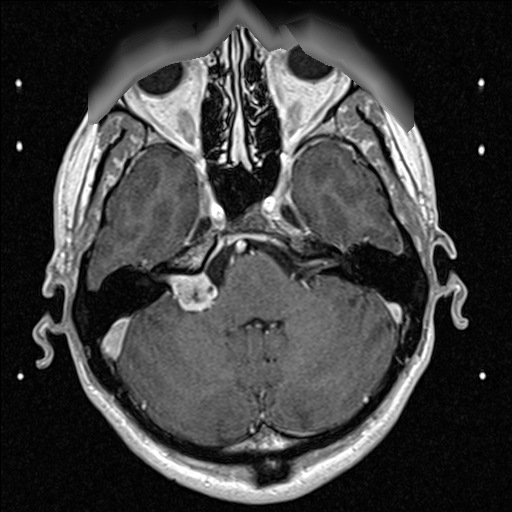
Axial MRI of the head at 1.5 T in a 55-year-old male patient, acquired for Gamma Knife radiosurgery planning. The patient's right is on the left of the image.
Slice 45 of 120, T1-weighted with contrast (1.5 mm spacing, numbered from below).
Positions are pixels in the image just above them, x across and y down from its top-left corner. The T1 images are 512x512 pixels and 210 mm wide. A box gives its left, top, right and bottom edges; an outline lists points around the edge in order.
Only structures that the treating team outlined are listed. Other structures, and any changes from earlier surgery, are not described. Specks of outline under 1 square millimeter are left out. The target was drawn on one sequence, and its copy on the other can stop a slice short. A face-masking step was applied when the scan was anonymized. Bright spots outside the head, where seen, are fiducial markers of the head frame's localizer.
Vestibular schwannoma on the right, outline (206 275), (216 288), (217 296), (206 309), (197 311), (185 310), (180 305), (179 297), (174 294), (170 281), (170 277), (200 274). On this slice it is 21 mm along its longest axis and 16 mm across. The lesion enhances.
Cochlea on the right, box {"x1": 153, "y1": 268, "x2": 160, "y2": 273}.
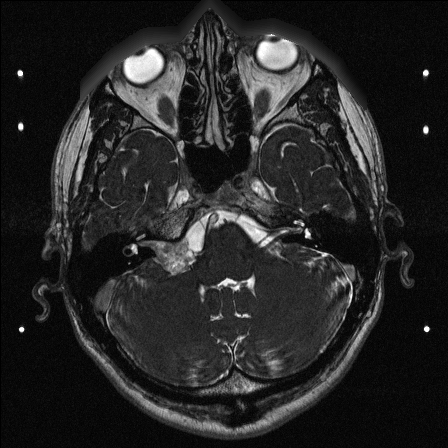
Heavily T2-weighted 3D CISS image at about the same level (slice 36 of 80).
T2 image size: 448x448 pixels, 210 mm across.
Schwannoma, outline (193 259), (183 271), (176 272), (167 271), (163 268), (160 261), (157 258), (156 251), (151 246), (151 243), (155 241), (169 243), (180 241), (184 242), (193 253). On this slice it is 21 mm along its longest axis and 15 mm across.
Cochlea on the right, box {"x1": 136, "y1": 233, "x2": 146, "y2": 241}.
This level passes through the lower part of the tumor, which is 16 mm tall in all.
At their closest over all slices, the outlines of the tumor and the cochlea are 3.7 mm apart.